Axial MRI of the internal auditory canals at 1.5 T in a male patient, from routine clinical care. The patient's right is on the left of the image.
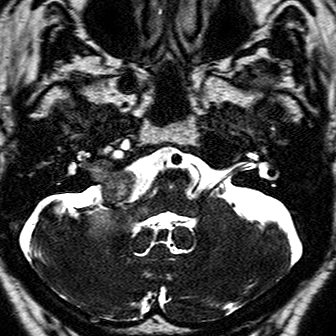
Heavily T2-weighted, slice 18 of 40 (counted upward, 0.7 mm apart).
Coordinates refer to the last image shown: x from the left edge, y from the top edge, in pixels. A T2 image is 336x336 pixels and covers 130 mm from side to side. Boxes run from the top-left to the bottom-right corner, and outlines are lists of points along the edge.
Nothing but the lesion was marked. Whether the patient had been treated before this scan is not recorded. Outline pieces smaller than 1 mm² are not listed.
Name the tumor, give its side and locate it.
On the patient's right side there is a vestibular schwannoma (acoustic neuroma): outline [82, 164], [83, 168], [89, 172], [90, 179], [103, 185], [102, 198], [104, 204], [119, 203], [132, 196], [137, 185], [137, 177], [134, 172], [130, 170], [119, 170], [110, 160], [97, 160], [92, 163], [85, 161]. On this slice it is 23 mm along its longest axis and 17 mm across. Compared with the bright fluid it appears gray.
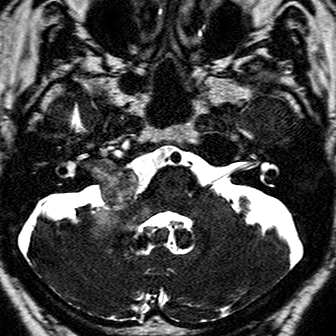
1.4 mm higher: slice 20/40.
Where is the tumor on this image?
The tumor on this image: outline [81, 162], [81, 165], [100, 184], [102, 199], [107, 205], [124, 207], [132, 202], [137, 185], [139, 184], [139, 178], [134, 170], [122, 169], [110, 160], [84, 160]. On this slice it is 25 mm along its longest axis and 17 mm across. Compared with the bright fluid it appears gray.
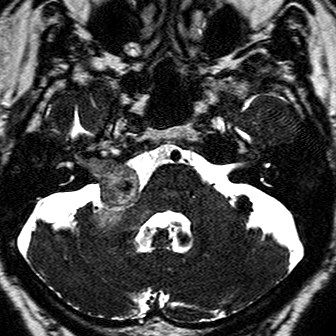
1.4 mm higher: slice 22/40.
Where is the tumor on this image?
The tumor on this image: outline [77, 161], [80, 166], [97, 179], [100, 184], [100, 199], [105, 206], [123, 208], [132, 206], [138, 201], [140, 180], [135, 169], [115, 159], [91, 158]. On this slice it is 28 mm along its longest axis and 18 mm across. Its signal is lower than that of CSF on this sequence.
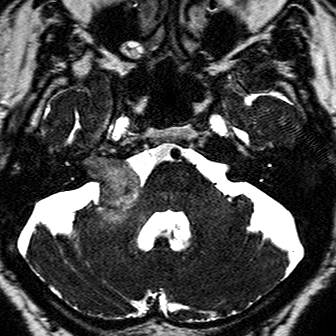
1.4 mm higher: slice 24/40.
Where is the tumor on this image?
The tumor on this image: outline [85, 157], [84, 166], [87, 169], [87, 174], [91, 179], [100, 183], [100, 196], [97, 204], [114, 210], [131, 210], [141, 202], [142, 190], [139, 177], [127, 162], [121, 162], [113, 157]. On this slice it is 28 mm along its longest axis and 20 mm across. Compared with the bright fluid it appears gray.
Right vestibular schwannoma (acoustic neuroma), 28 x 18 mm at its widest on T2, 19 mm craniocaudally; volume 3.7 cm³.